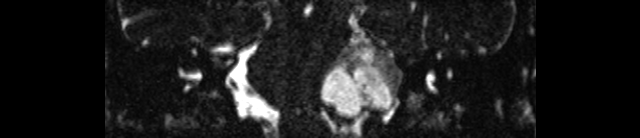
Coronal MRI of the internal auditory canals at 1.5 T in a male patient, from routine clinical care. The patient's right is on the left of the image. These are multiplanar reformats.
Slice 35 of 100, T2-weighted 3D SPACE (0.4 mm spacing, numbered from anterior to posterior).
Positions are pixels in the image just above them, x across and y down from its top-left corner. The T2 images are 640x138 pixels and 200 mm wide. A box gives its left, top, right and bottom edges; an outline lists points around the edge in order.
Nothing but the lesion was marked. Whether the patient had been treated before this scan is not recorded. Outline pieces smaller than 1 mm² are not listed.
There is a left-sided vestibular schwannoma, outline [393,55], [365,42], [338,52], [318,88], [323,106], [329,108], [329,118], [340,123], [371,121], [374,117], [389,117], [389,111], [397,103], [396,89], [400,87], [398,82], [403,75]. Longest in-plane diameter 28 mm, perpendicular width 26 mm.
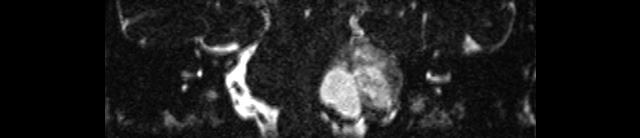
1.2 mm further back: slice 38/100.
Schwannoma, outline [355,41], [336,51], [330,68], [320,79], [318,94], [321,104], [328,108], [325,113], [332,121], [381,123], [384,117], [393,117], [399,106], [403,71], [395,55], [367,40]. Longest in-plane diameter 29 mm, perpendicular width 27 mm.
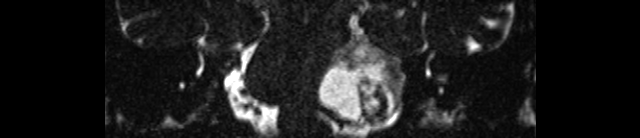
1.2 mm further back: slice 41/100.
Schwannoma, outline [334,51], [317,90], [326,118], [338,123], [389,123], [404,103], [401,95], [406,86], [398,56], [368,40], [351,41]. Longest in-plane diameter 30 mm, perpendicular width 28 mm.
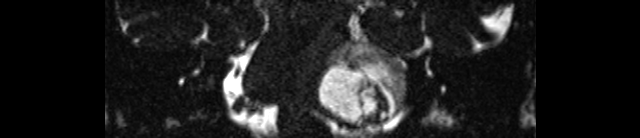
1.2 mm further back: slice 44/100.
Schwannoma, outline [351,41], [327,57], [329,67], [320,78], [317,90], [320,104], [328,119], [381,129], [407,108], [408,84], [403,61], [399,55], [368,40]. Longest in-plane diameter 30 mm, perpendicular width 29 mm.
These levels pass through the front part of the tumor, which measures 34 mm from front to back in all.